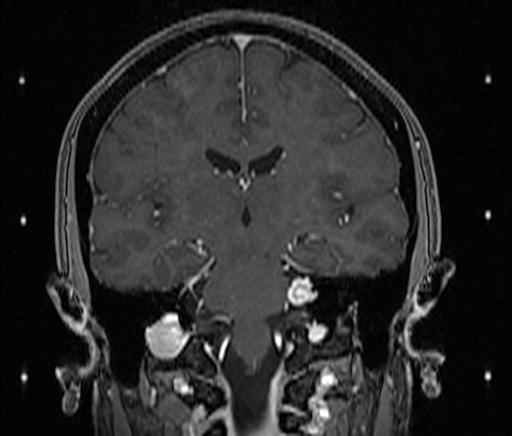
Stereotactic planning MRI (3 T), 51-year-old woman, reformatted in the coronal plane from axial slices. Superior is up; the patient's left is on the viewer's right.
T1-weighted with contrast, coronal plane.
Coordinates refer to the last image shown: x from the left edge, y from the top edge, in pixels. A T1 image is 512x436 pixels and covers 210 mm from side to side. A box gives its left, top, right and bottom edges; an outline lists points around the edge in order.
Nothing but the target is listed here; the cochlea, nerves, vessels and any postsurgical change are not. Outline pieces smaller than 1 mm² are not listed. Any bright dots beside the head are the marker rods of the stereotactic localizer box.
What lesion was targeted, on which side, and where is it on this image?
On the patient's left side there is a vestibular schwannoma: box left=287, top=277, right=318, bottom=306. Transverse 13 mm, craniocaudal 12 mm in this plane. The lesion enhances.
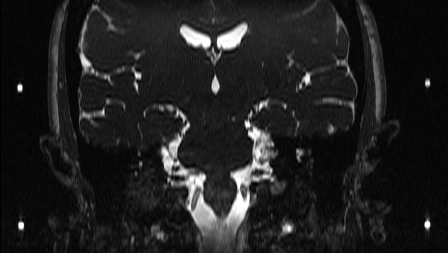
High-resolution T2-weighted (CISS), same coronal plane.
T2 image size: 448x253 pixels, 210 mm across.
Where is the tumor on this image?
Schwannoma, box left=251, top=137, right=278, bottom=162. Transverse 13 mm, craniocaudal 12 mm in this plane.
From the outlines on all axial T1 slices, the tumor spans 16 mm from side to side, 12 mm from front to back and 12 mm from bottom to top; its volume is 0.90 cm³.